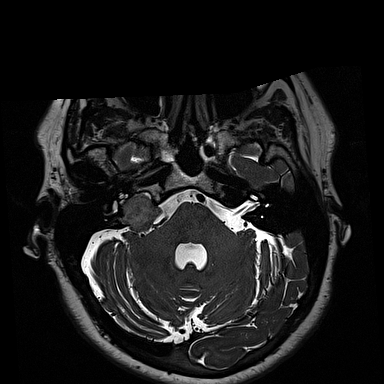
Routine MRI of the internal auditory meatuses and cerebellopontine angles, axial plane, 3 T, woman. The patient's left is on the viewer's right.
High-resolution T2-weighted (SPACE) image, slice 31/60 from the bottom; slice spacing 0.5 mm.
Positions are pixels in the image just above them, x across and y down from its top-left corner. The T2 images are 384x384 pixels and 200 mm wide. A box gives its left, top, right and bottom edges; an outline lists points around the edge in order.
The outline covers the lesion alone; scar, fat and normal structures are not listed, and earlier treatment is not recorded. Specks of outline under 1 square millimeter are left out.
On the patient's right side there is a vestibular schwannoma: outline (137,194), (123,206), (123,214), (120,220), (134,231), (146,231), (156,217), (161,214), (161,208), (154,207), (149,197), (143,194). Longest in-plane diameter 22 mm, perpendicular width 20 mm. Its signal is lower than that of CSF on this sequence.
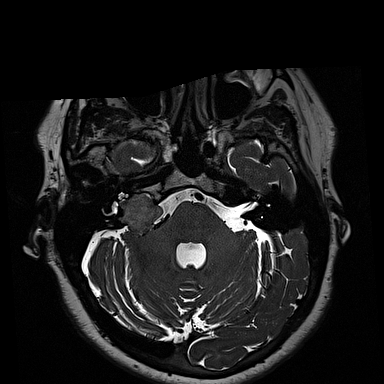
1 mm higher: slice 33/60.
Schwannoma, outline (134,195), (123,203), (121,207), (123,214), (120,216), (120,220), (124,225), (128,225), (131,231), (141,233), (150,228), (161,216), (163,210), (161,207), (156,206), (153,199), (149,196). Longest in-plane diameter 23 mm, perpendicular width 20 mm. Compared with the bright fluid it appears gray.
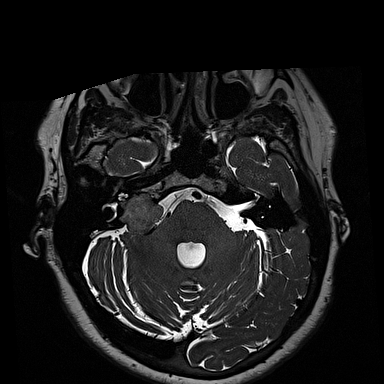
1 mm higher: slice 35/60.
Schwannoma, outline (147,194), (133,194), (133,197), (126,201), (123,212), (120,215), (121,223), (125,223), (128,230), (133,234), (140,234), (156,224), (156,222), (161,218), (161,215), (163,215), (163,206), (157,205). Longest in-plane diameter 24 mm, perpendicular width 21 mm. It is darker than the cerebrospinal fluid.
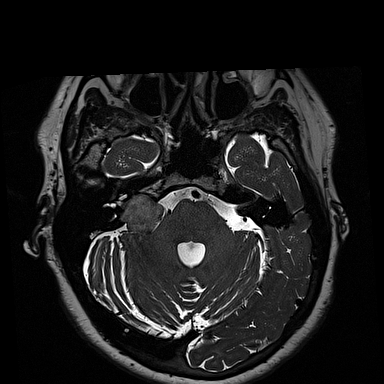
1 mm higher: slice 37/60.
Schwannoma, outline (133,196), (124,202), (124,207), (120,214), (120,220), (122,222), (127,222), (130,230), (133,232), (150,233), (156,229), (164,214), (164,208), (156,201), (151,200), (145,195). Longest in-plane diameter 24 mm, perpendicular width 21 mm.
These levels pass through the middle part of the tumor, which is 18 mm tall in all.